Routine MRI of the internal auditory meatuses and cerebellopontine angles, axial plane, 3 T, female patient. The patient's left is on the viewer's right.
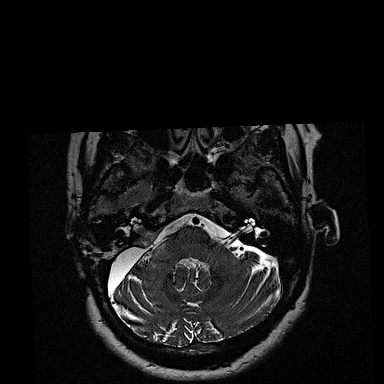
Slice 26 of 56, high-resolution T2-weighted (SPACE) (0.5 mm spacing, numbered from below).
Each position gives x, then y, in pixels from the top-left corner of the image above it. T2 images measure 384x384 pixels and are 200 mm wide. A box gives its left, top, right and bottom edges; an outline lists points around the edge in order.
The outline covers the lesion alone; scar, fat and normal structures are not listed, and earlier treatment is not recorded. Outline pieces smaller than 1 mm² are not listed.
Right vestibular schwannoma: box (x1=135 y1=227 x2=160 y2=249). On this slice it is 15 mm along its longest axis and 11 mm across. Its signal is lower than that of CSF on this sequence.
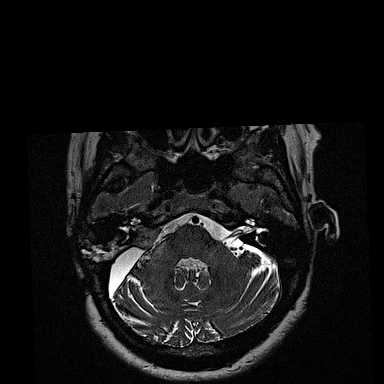
1 mm higher: slice 28/56.
The tumor on this image: box (x1=135 y1=226 x2=159 y2=250). On this slice it is 15 mm along its longest axis and 12 mm across. Its signal is lower than that of CSF on this sequence.
These levels pass through the lower part of a right vestibular schwannoma that spans 12 mm from bottom to top.